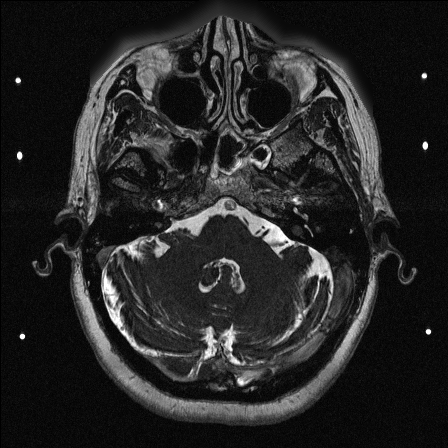
Axial MRI of the head at 1.5 T in a 67-year-old female patient, acquired for Gamma Knife radiosurgery planning. The patient's right is on the left of the image.
Thin-slice T2-weighted CISS image, slice 37/80 from the bottom; slice spacing 1 mm.
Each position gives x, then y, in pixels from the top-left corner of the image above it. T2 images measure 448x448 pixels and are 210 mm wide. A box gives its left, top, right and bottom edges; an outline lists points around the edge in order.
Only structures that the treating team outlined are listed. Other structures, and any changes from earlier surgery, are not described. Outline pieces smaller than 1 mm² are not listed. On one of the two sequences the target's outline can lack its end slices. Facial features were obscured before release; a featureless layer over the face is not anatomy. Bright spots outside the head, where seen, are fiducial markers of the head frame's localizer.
Left cochlea: box {"x1": 293, "y1": 207, "x2": 300, "y2": 215}.
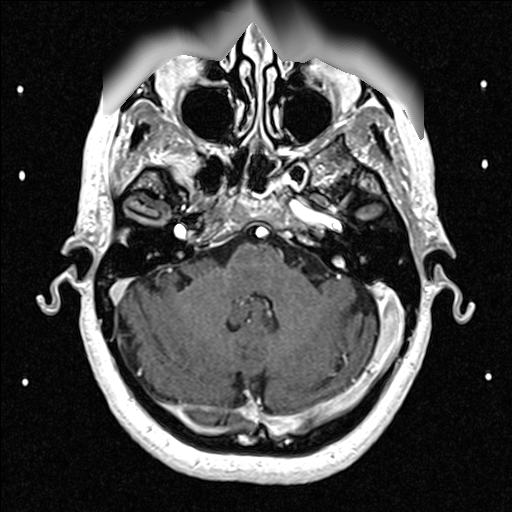
The matching post-gadolinium T1-weighted slice (39 of 160).
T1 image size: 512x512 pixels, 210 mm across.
Left cochlea: box {"x1": 334, "y1": 234, "x2": 339, "y2": 242}.
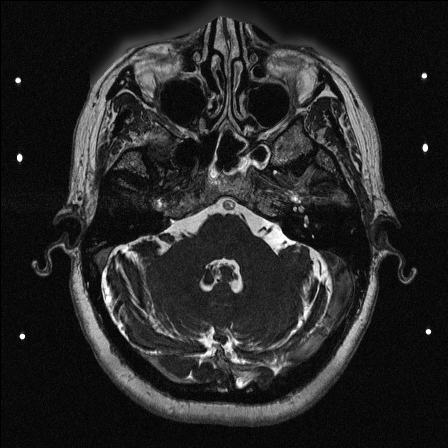
Slice 38 of 80, thin-slice T2-weighted CISS.
Left cochlea: 2 parts, box {"x1": 298, "y1": 205, "x2": 305, "y2": 213}; box {"x1": 293, "y1": 206, "x2": 297, "y2": 212}.
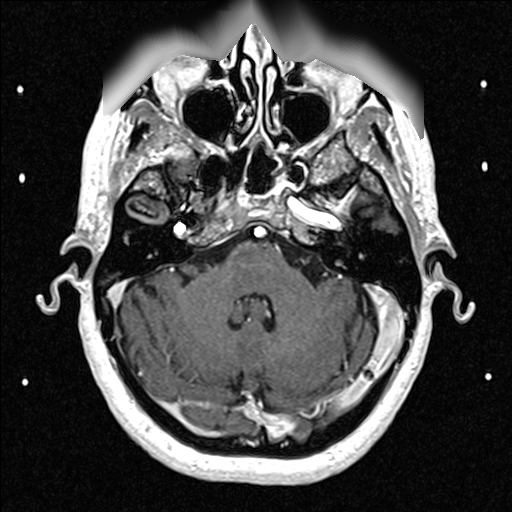
The matching post-gadolinium T1-weighted slice (40 of 160).
Left cochlea: 2 parts, box {"x1": 340, "y1": 232, "x2": 347, "y2": 241}; box {"x1": 334, "y1": 233, "x2": 339, "y2": 240}.
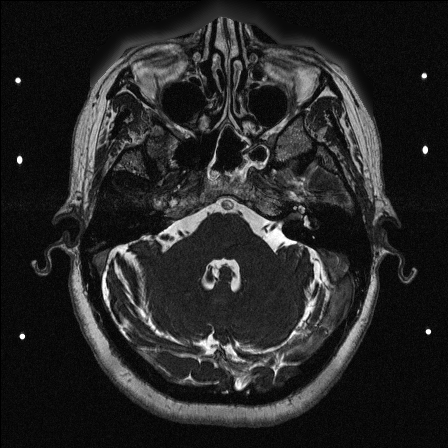
Slice 39 of 80, thin-slice T2-weighted CISS.
Left cochlea: box {"x1": 293, "y1": 205, "x2": 305, "y2": 214}.
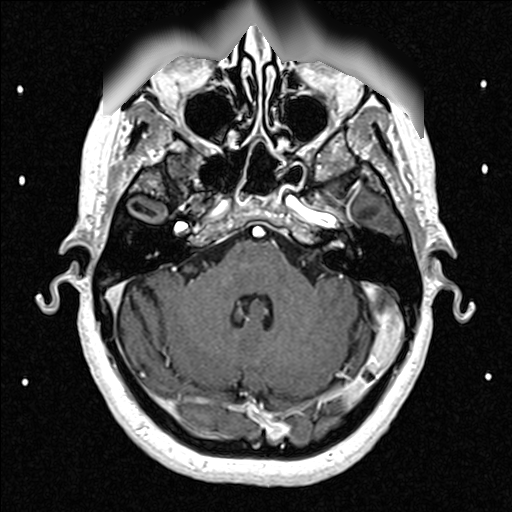
The matching post-gadolinium T1-weighted slice (41 of 160).
There is a left-sided vestibular schwannoma, box {"x1": 329, "y1": 240, "x2": 343, "y2": 248}. Longest in-plane diameter 5.8 mm, perpendicular width 3.3 mm. The lesion enhances. This slice clips the lower edge of the tumor.
Left cochlea: box {"x1": 334, "y1": 232, "x2": 348, "y2": 242}.
These levels pass through the lower part of a left vestibular schwannoma that spans 5 mm from bottom to top.
Over all slices, the tumor's outline comes within 1 mm of the cochlea's.